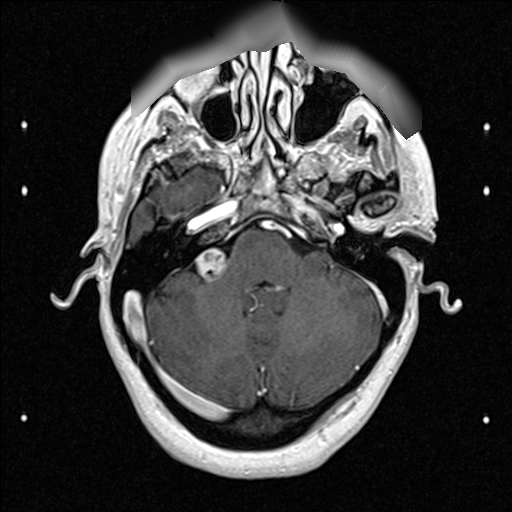
59-year-old female patient. Axial 1.5 T MRI through the skull base and posterior fossa, done to plan Gamma Knife treatment; right side of the patient on the left.
Post-gadolinium T1-weighted, slice 40 of 120 (counted upward, 1.5 mm apart).
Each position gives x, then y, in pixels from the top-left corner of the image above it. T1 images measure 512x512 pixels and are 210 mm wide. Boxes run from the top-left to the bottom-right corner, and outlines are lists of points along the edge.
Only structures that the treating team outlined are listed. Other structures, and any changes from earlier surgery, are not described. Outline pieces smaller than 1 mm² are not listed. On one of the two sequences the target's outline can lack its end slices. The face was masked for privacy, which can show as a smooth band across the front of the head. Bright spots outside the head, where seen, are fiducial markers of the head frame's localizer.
Right vestibular schwannoma: outline [215,279], [206,278], [202,276], [199,272], [195,261], [196,258], [202,253], [212,248], [218,249], [224,253], [228,267], [222,275]. Longest in-plane diameter 14 mm, perpendicular width 13 mm. The enhancement is patchy, and part of the lesion stays darker.
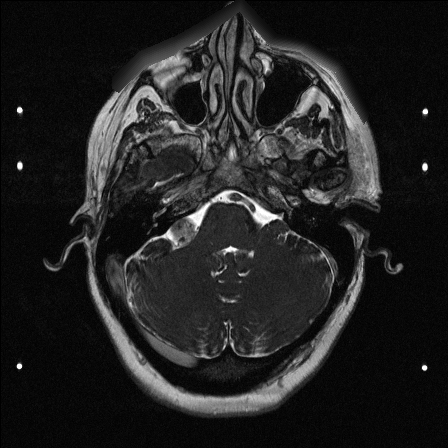
The matching CISS slice (31 of 80).
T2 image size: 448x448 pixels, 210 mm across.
Tumor: outline [196,234], [193,239], [186,243], [178,242], [176,240], [174,236], [171,226], [180,219], [184,218], [188,218], [194,224]. Longest in-plane diameter 12 mm, perpendicular width 12 mm. Its signal is lower than that of CSF on this sequence.
This level passes through the lower part of a right vestibular schwannoma that spans 16 mm from bottom to top.